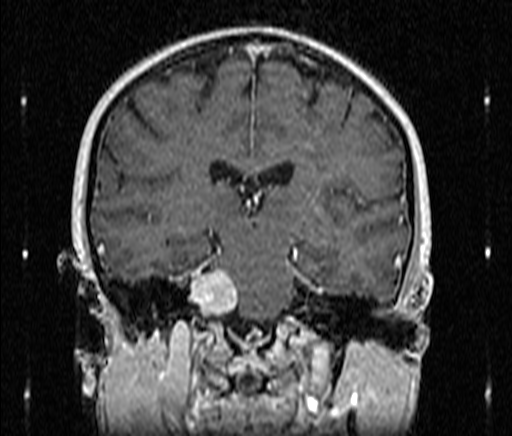
Stereotactic planning MRI (1.5 T), 48-year-old woman, reformatted in the coronal plane from axial slices. Superior is up; the patient's left is on the viewer's right.
Contrast-enhanced T1-weighted, coronal plane 1 of 3, front to back.
Findings:
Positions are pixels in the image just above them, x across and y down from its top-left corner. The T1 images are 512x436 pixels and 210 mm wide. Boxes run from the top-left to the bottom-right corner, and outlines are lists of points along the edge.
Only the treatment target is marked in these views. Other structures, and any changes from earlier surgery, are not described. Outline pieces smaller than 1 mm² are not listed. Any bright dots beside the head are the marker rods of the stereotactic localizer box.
On the patient's right side there is a vestibular schwannoma: box {"left": 188, "top": 269, "right": 238, "bottom": 316}. Transverse 21 mm, craniocaudal 19 mm in this plane. It enhances strongly and fairly evenly.
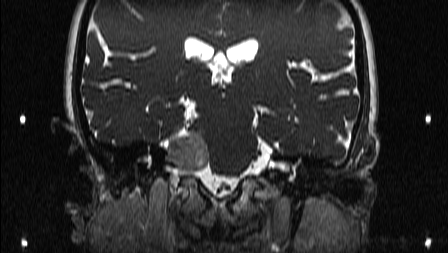
The same plane, high-resolution T2-weighted (CISS).
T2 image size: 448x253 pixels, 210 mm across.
The tumor on this image: box {"left": 166, "top": 132, "right": 209, "bottom": 174}. Transverse 20 mm, craniocaudal 20 mm in this plane. Compared with the bright fluid it appears gray.
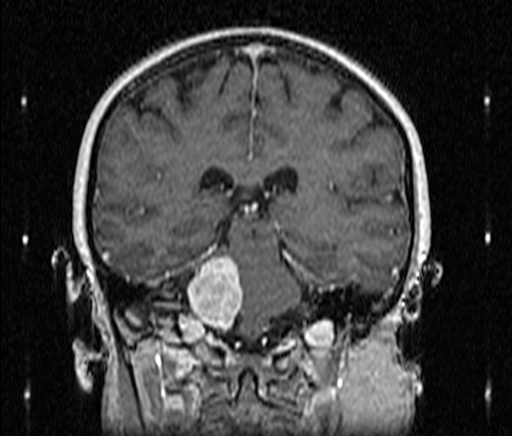
Contrast-enhanced T1-weighted, coronal plane 2 of 3, front to back.
The tumor on this image: box {"left": 187, "top": 255, "right": 243, "bottom": 331}. Transverse 23 mm, craniocaudal 31 mm in this plane.
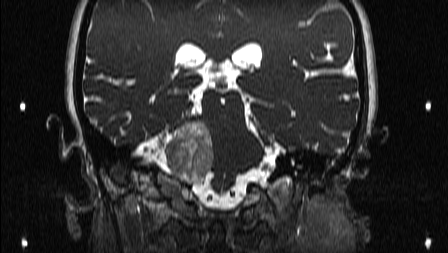
The same plane, high-resolution T2-weighted (CISS).
The tumor on this image: box {"left": 165, "top": 121, "right": 214, "bottom": 187}. Transverse 23 mm, craniocaudal 31 mm in this plane.
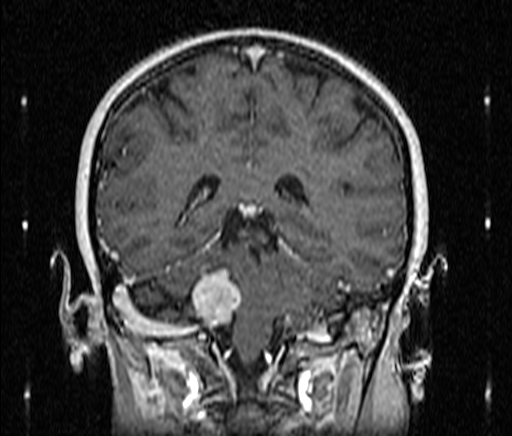
Contrast-enhanced T1-weighted, coronal plane 3 of 3, front to back.
The tumor on this image: box {"left": 192, "top": 269, "right": 242, "bottom": 327}. Transverse 21 mm, craniocaudal 24 mm in this plane.
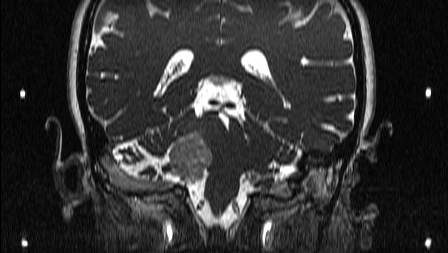
The same plane, high-resolution T2-weighted (CISS).
The tumor on this image: box {"left": 169, "top": 133, "right": 213, "bottom": 184}. Transverse 21 mm, craniocaudal 24 mm in this plane.
Summary:
Overall extent on T1: 28 mm transverse, 25 mm anteroposterior, 32 mm craniocaudal. Volume 7.3 cm³.